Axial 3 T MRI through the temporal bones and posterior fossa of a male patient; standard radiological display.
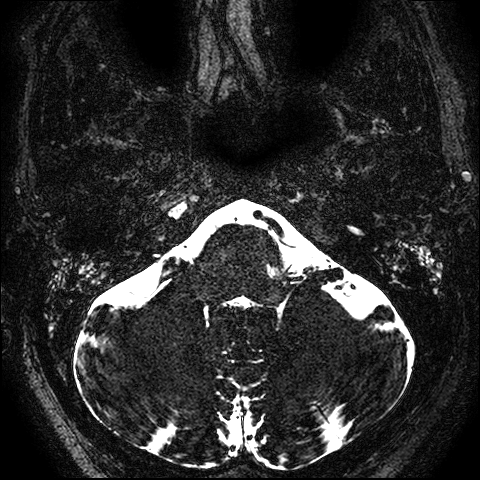
T2-weighted 3D DRIVE image, slice 12/45 from the bottom; slice spacing 0.4 mm.
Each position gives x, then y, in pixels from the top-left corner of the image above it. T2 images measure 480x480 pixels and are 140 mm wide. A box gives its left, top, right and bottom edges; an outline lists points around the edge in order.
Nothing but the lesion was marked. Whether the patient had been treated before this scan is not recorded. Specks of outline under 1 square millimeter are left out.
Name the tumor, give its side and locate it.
Vestibular schwannoma on the right, box left=164, top=258, right=174, bottom=268. It measures 3.7 x 2.2 mm on this slice (longest diameter and the width at right angles to it). This slice clips the lower edge of the tumor.
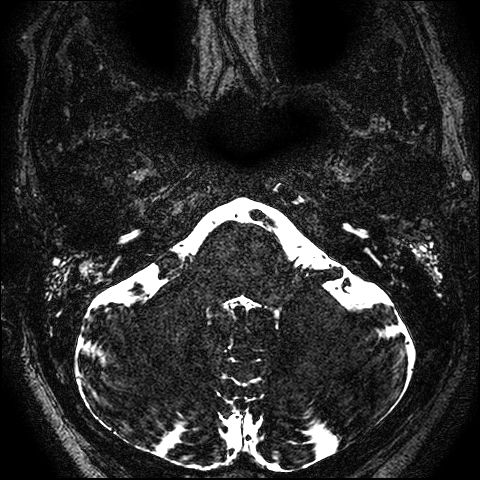
Slice 15 of 45, 1.2 mm higher.
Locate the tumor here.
Tumor: outline [175, 252], [169, 252], [169, 253], [161, 256], [157, 260], [157, 264], [159, 266], [158, 276], [160, 278], [162, 278], [162, 279], [169, 278], [179, 271], [180, 266], [181, 266], [181, 262], [180, 262], [179, 256]. It measures 8.7 x 7.1 mm on this slice (longest diameter and the width at right angles to it). Compared with the bright fluid it appears gray.
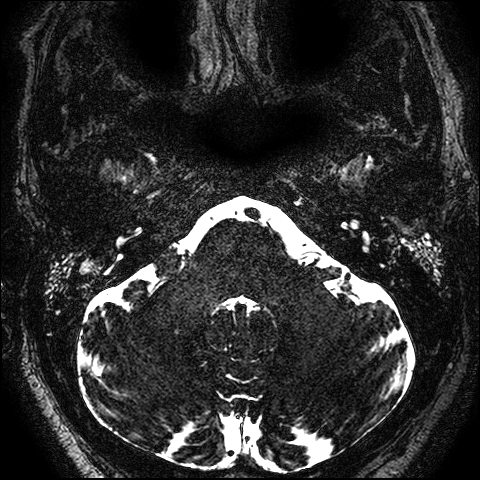
Slice 18 of 45, 1.2 mm higher.
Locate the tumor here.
Tumor: outline [176, 249], [166, 249], [166, 251], [158, 258], [157, 275], [159, 278], [164, 278], [164, 277], [170, 278], [170, 277], [175, 276], [179, 272], [179, 269], [181, 267], [181, 255], [178, 254]. It measures 9.8 x 7.3 mm on this slice (longest diameter and the width at right angles to it). Compared with the bright fluid it appears gray.
These levels pass through the lower part of a right vestibular schwannoma that spans 9.2 mm from bottom to top.